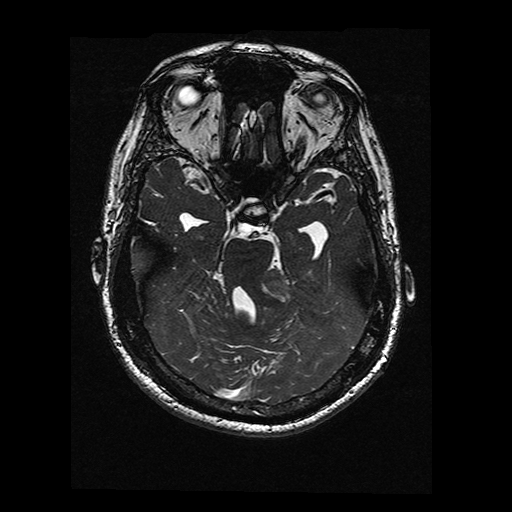
Routine clinical MRI of the inner ear region (axial, 1.5 T), male patient; right side of the patient on the left.
Slice 101 of 144, high-resolution T2-weighted (FIESTA) (0.4 mm spacing, numbered from below).
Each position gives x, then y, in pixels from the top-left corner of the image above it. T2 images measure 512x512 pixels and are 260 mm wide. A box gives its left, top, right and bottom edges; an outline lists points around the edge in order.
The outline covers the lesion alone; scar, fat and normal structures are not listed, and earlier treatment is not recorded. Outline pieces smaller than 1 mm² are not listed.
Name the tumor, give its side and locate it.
On the patient's left side there is a vestibular schwannoma (acoustic neuroma): box left=261, top=269, right=291, bottom=304. On this slice it is 20 mm along its longest axis and 15 mm across. Compared with the bright fluid it appears gray.
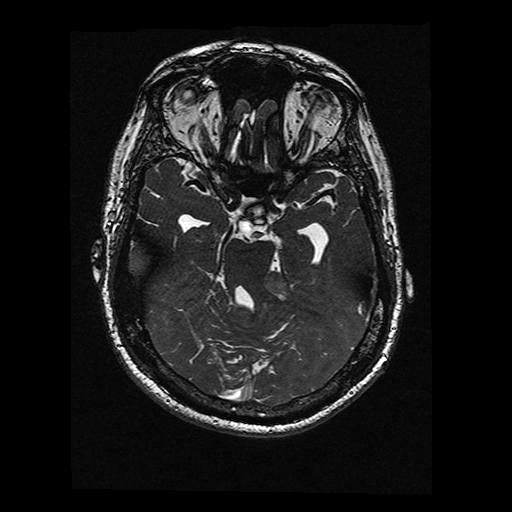
1.2 mm higher: slice 104/144.
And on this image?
Schwannoma, box left=264, top=271, right=290, bottom=301. On this slice it is 18 mm along its longest axis and 12 mm across.
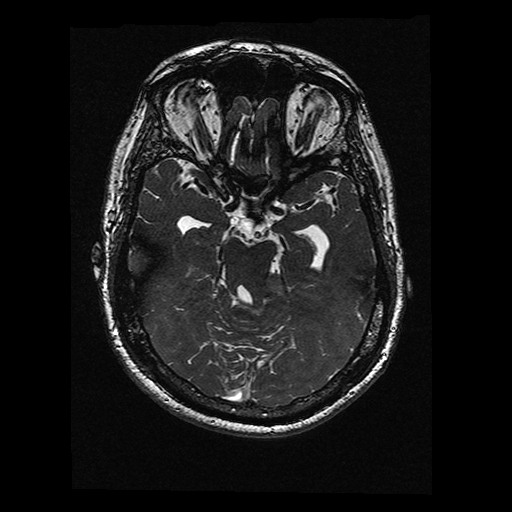
1.2 mm higher: slice 107/144.
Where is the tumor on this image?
Schwannoma, box left=266, top=274, right=284, bottom=295. On this slice it is 12 mm along its longest axis and 9.9 mm across.
These levels pass through the upper part of the tumor, which is 32 mm tall in all.